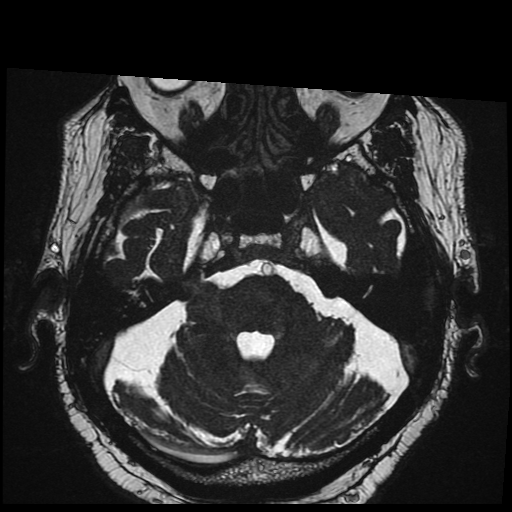
Axial 1.5 T MRI through the temporal bones and posterior fossa of a male patient; standard radiological display.
Slice 42 of 72, FIESTA (0.5 mm spacing, numbered from below).
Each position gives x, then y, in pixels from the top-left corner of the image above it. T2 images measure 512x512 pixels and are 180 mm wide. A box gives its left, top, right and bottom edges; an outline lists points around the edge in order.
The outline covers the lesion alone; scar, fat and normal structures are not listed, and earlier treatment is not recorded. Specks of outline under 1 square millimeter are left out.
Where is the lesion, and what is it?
Right vestibular schwannoma (acoustic neuroma): outline [182, 281], [182, 287], [191, 293], [191, 298], [187, 301], [189, 319], [194, 320], [196, 323], [205, 323], [216, 320], [220, 316], [221, 301], [218, 293], [219, 290], [215, 283], [200, 283], [192, 280]. Longest in-plane diameter 18 mm, perpendicular width 15 mm. Its signal is lower than that of CSF on this sequence.
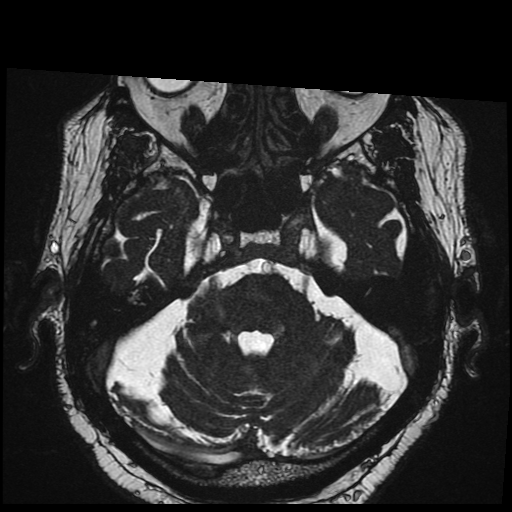
Slice 44 of 72.
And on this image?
The tumor on this image: outline [206, 286], [203, 286], [201, 288], [201, 293], [197, 297], [193, 298], [187, 305], [187, 315], [189, 316], [189, 319], [194, 319], [195, 317], [200, 315], [212, 303], [211, 294], [209, 293], [209, 290]. Longest in-plane diameter 13 mm, perpendicular width 7.4 mm.
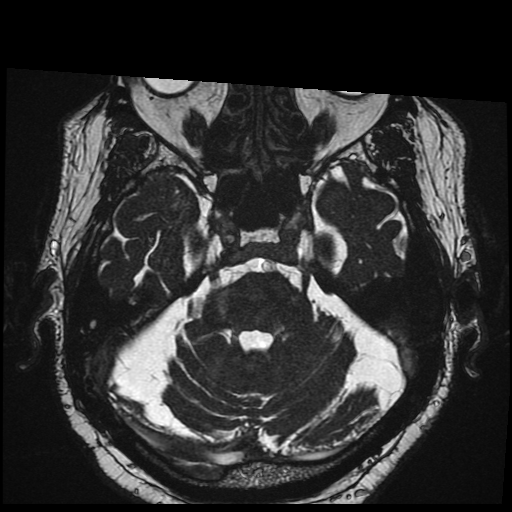
Slice 46 of 72.
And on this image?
The tumor on this image: box left=193, top=300, right=203, bottom=314. Longest in-plane diameter 6 mm, perpendicular width 4.5 mm. This slice clips the upper edge of the tumor.
These levels pass through the upper part of a right vestibular schwannoma (acoustic neuroma) that spans 12 mm from bottom to top.